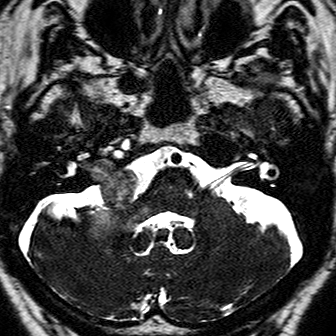
Axial MRI of the internal auditory canals at 1.5 T in a man, from routine clinical care. The patient's right is on the left of the image.
T2-weighted 3D DRIVE, slice 19 of 40 (counted upward, 0.7 mm apart).
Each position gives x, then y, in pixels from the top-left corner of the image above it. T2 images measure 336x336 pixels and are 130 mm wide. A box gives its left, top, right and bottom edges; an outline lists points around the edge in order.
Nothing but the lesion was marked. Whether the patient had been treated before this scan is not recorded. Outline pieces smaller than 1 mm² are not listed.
Right vestibular schwannoma (acoustic neuroma): box left=80, top=159, right=137, bottom=210. On this slice it is 24 mm along its longest axis and 17 mm across. Compared with the bright fluid it appears gray.
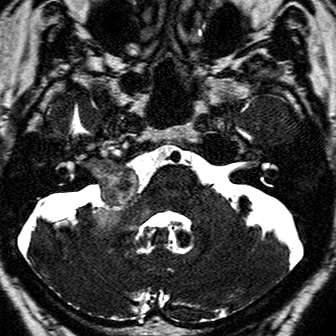
Slice 21 of 40.
The tumor on this image: box left=81, top=158, right=139, bottom=207. On this slice it is 25 mm along its longest axis and 18 mm across. Compared with the bright fluid it appears gray.
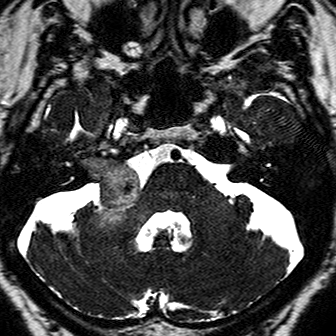
Slice 23 of 40.
The tumor on this image: box left=79, top=157, right=140, bottom=208. On this slice it is 28 mm along its longest axis and 19 mm across.
These levels pass through the lower part of a right vestibular schwannoma (acoustic neuroma) that spans 19 mm from bottom to top.